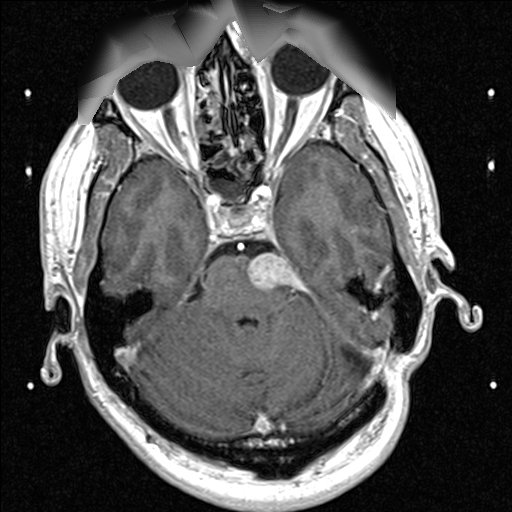
Stereotactic planning MRI (1.5 T), axial, 51-year-old man. Standard radiological display.
Contrast-enhanced T1-weighted 3D gradient-echo image, slice 35/120 from the bottom; slice spacing 1.5 mm.
FINDINGS:
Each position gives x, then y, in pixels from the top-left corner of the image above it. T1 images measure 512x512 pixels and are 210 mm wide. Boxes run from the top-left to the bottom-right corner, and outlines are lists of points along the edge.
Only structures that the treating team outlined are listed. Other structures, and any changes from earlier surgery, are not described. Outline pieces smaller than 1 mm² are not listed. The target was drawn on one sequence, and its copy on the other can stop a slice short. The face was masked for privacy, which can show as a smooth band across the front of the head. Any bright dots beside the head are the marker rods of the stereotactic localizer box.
There is a left-sided vestibular schwannoma, box (x1=248 y1=253 x2=298 y2=290). It measures 21 x 16 mm on this slice (longest diameter and the width at right angles to it). Enhancement is strong and mostly uniform.
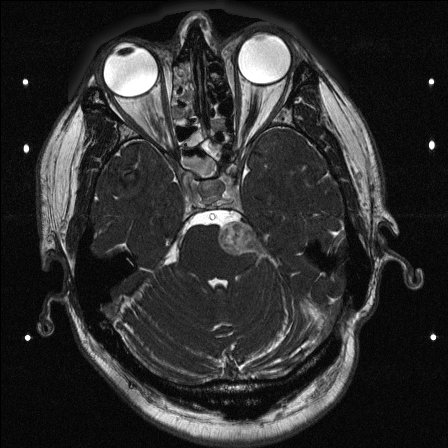
Heavily T2-weighted 3D CISS image at about the same level (slice 25 of 80).
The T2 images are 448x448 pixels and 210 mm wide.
Schwannoma, box (x1=218 y1=222 x2=263 y2=255). It measures 22 x 16 mm on this slice (longest diameter and the width at right angles to it). Its signal is lower than that of CSF on this sequence.
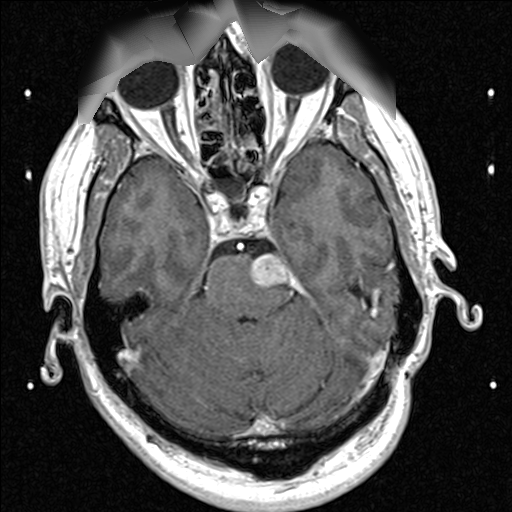
Contrast-enhanced T1-weighted 3D gradient-echo, one slice higher (36/120).
Schwannoma, box (x1=250 y1=254 x2=288 y2=287). It measures 16 x 14 mm on this slice (longest diameter and the width at right angles to it).
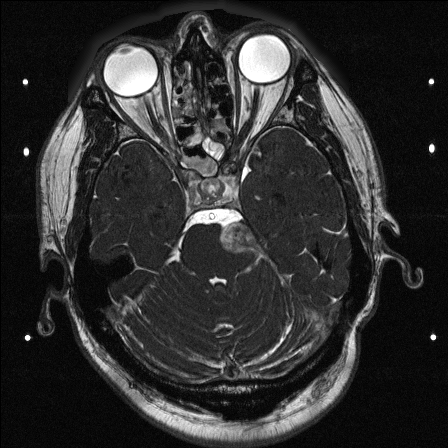
Heavily T2-weighted 3D CISS image at about the same level (slice 26 of 80).
Schwannoma, box (x1=220 y1=222 x2=256 y2=252). It measures 18 x 15 mm on this slice (longest diameter and the width at right angles to it). Its signal is lower than that of CSF on this sequence.
IMPRESSION:
These levels pass through the upper part of the tumor, which is 26 mm tall in all.